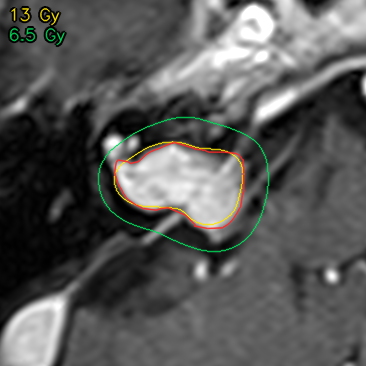
Radiosurgery plan review: outlines and dose lines on magnified axial MRI, field 50 mm wide, radiological orientation. 68-year-old female patient.
Post-gadolinium T1-weighted, lower part of the target.
Findings:
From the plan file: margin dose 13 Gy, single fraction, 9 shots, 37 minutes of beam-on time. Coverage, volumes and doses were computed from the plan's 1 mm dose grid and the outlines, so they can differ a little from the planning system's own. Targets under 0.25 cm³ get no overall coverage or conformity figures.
The red line is the outline of the target, a right vestibular schwannoma. The yellow line is the prescription isodose, 13 Gy, and the green line is half of it, 6.5 Gy. The prescription line covers about 94% of the target on this slice.
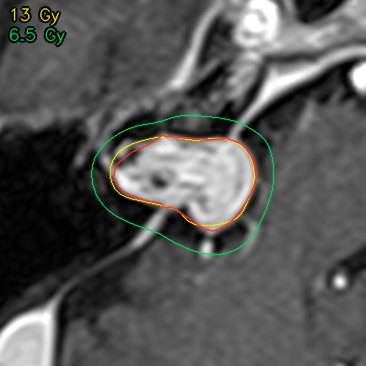
Level of the largest cross-section, post-gadolinium T1-weighted.
The prescription line covers about 98% of the target on this slice.
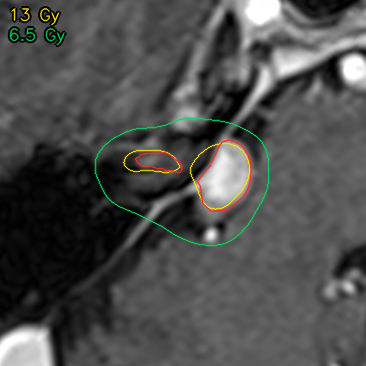
Upper level, post-gadolinium T1-weighted.
The prescription line covers about 90% of the target on this slice.
Impression:
Target 1.2 cm³; prescription isodose volume 1.3 cm³; coverage ~94%; selectivity ~0.91; Paddick conformity index ~0.85; gradient index ~2.9; maximum dose ~24 Gy (prescription at the 53% isodose).